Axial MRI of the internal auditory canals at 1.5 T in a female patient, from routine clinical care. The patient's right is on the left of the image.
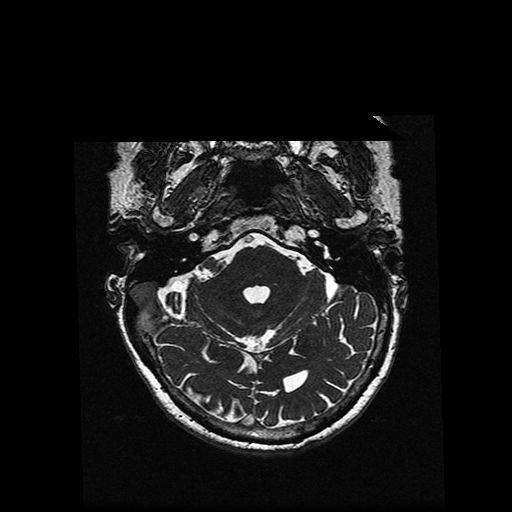
Slice 63 of 144, high-resolution T2-weighted (FIESTA) (0.4 mm spacing, numbered from below).
FINDINGS:
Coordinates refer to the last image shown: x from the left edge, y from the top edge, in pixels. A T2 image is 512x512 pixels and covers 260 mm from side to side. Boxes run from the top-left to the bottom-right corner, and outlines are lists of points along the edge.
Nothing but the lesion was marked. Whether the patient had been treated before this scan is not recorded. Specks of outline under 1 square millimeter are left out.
On the patient's right side there is a vestibular schwannoma (acoustic neuroma): outline [203, 263], [203, 266], [205, 268], [209, 269], [211, 272], [219, 272], [220, 269], [223, 268], [223, 265], [217, 266], [217, 261], [214, 261], [213, 257], [210, 257], [205, 263]. On this slice it is 10 mm along its longest axis and 7.6 mm across. It is darker than the cerebrospinal fluid.
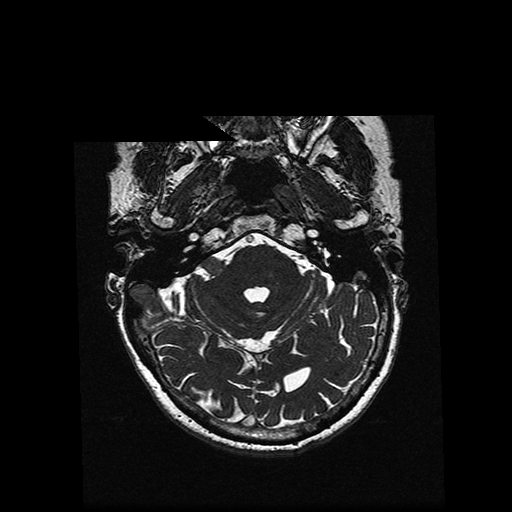
Slice 66 of 144.
The tumor on this image: outline [209, 256], [201, 263], [201, 267], [204, 268], [208, 273], [210, 273], [211, 279], [215, 279], [217, 277], [220, 277], [226, 272], [227, 266], [223, 261], [218, 260], [216, 257]. On this slice it is 14 mm along its longest axis and 12 mm across. It is darker than the cerebrospinal fluid.
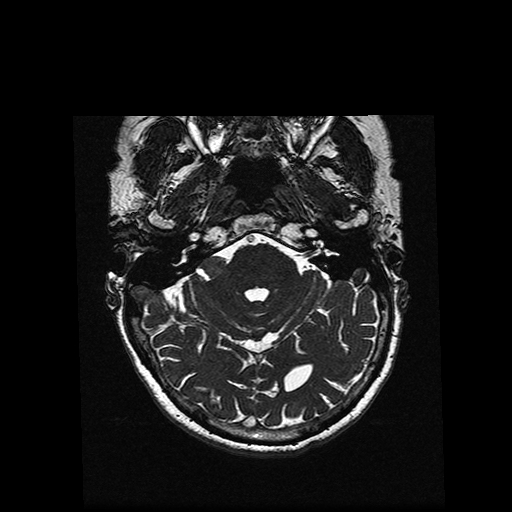
Slice 69 of 144.
The tumor on this image: outline [220, 256], [205, 258], [200, 265], [200, 268], [202, 268], [203, 271], [207, 274], [207, 276], [209, 276], [211, 279], [216, 279], [226, 269], [226, 262]. On this slice it is 14 mm along its longest axis and 12 mm across.
Impression:
These levels pass through the lower part of the tumor, which is 14 mm tall in all.